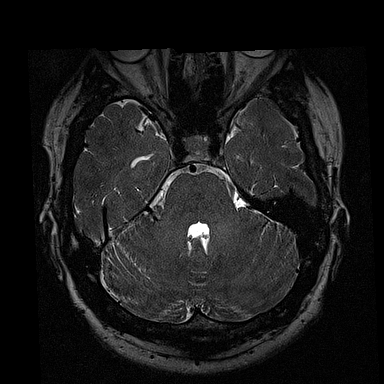
Axial 3 T MRI through the temporal bones and posterior fossa of a man; standard radiological display.
T2-weighted 3D SPACE, slice 48 of 60 (counted upward, 0.5 mm apart).
FINDINGS:
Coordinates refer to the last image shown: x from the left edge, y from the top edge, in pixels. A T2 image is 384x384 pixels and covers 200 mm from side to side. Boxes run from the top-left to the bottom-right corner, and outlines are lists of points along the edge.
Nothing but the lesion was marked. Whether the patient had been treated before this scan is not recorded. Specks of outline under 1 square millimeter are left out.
There is a right-sided acoustic neuroma (vestibular schwannoma), box x1=153, y1=205, x2=163, y2=216. On this slice it is 6.3 mm along its longest axis and 5.8 mm across. Compared with the bright fluid it appears gray.
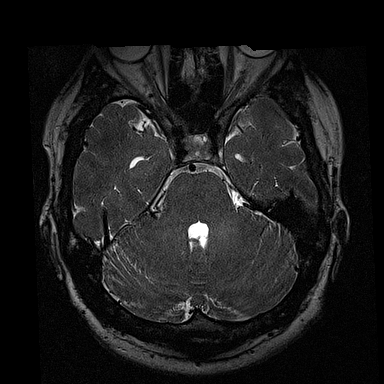
Slice 50 of 60.
Tumor: box x1=157, y1=207, x2=162, y2=213. On this slice it is 3.4 mm along its longest axis and 3.2 mm across. This slice clips the upper edge of the tumor.
Summary:
These levels pass through the upper part of a right acoustic neuroma (vestibular schwannoma) that spans 16 mm from bottom to top.